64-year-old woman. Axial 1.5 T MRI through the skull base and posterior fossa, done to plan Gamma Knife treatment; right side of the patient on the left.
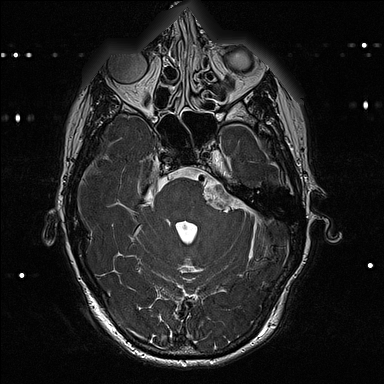
High-resolution T2-weighted, slice 20 of 40 (counted upward, 1.5 mm apart).
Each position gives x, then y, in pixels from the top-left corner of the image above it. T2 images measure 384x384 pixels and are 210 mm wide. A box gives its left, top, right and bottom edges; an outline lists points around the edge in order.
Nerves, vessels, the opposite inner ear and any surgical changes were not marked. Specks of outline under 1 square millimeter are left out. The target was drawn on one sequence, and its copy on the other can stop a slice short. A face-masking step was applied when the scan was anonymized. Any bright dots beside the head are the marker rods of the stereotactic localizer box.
On the patient's left side there is a vestibular schwannoma: box left=203, top=184, right=232, bottom=210. On this slice it is 17 mm along its longest axis and 13 mm across.
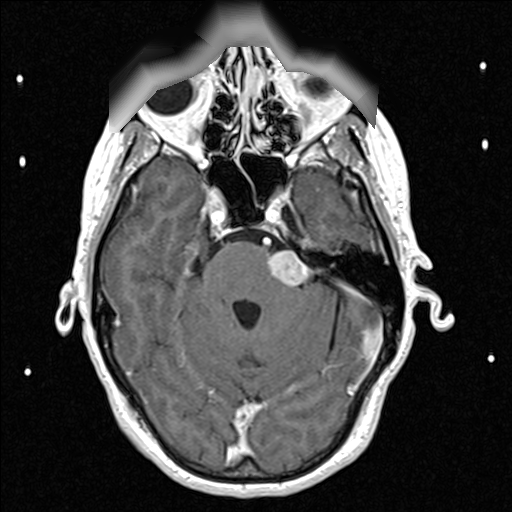
Nearly the same level, post-gadolinium T1-weighted, slice 44/120.
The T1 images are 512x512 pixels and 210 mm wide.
Tumor: box left=268, top=250, right=309, bottom=286. On this slice it is 18 mm along its longest axis and 14 mm across. Enhancement is strong and mostly uniform.
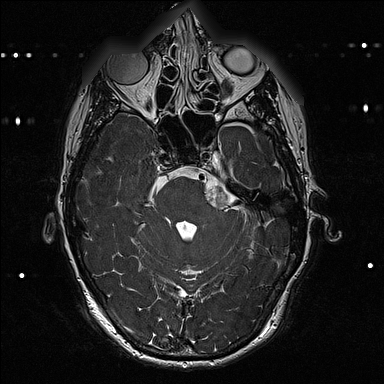
Next slice up, high-resolution T2-weighted (21 of 40).
Tumor: box left=205, top=186, right=229, bottom=210. On this slice it is 14 mm along its longest axis and 11 mm across.
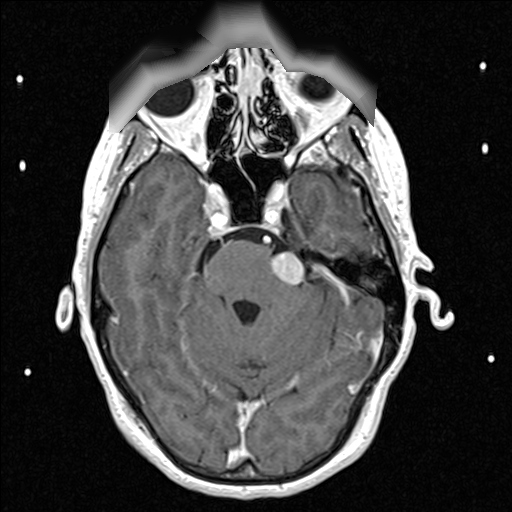
Nearly the same level, post-gadolinium T1-weighted, slice 45/120.
Tumor: box left=270, top=252, right=304, bottom=286. On this slice it is 15 mm along its longest axis and 12 mm across.
These levels pass through the upper part of the tumor, which is 21 mm tall in all.